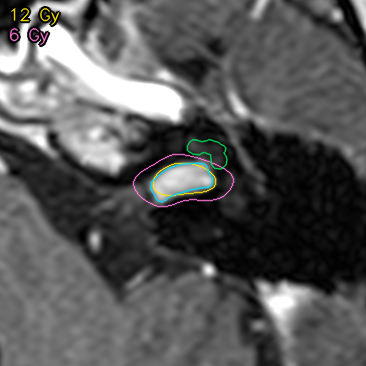
Gamma Knife treatment plan for a 67-year-old female patient, shown on enlarged axial MRI (50 mm across). The patient's right is on the left of the image.
Lower level, contrast-enhanced T1-weighted 3D gradient-echo.
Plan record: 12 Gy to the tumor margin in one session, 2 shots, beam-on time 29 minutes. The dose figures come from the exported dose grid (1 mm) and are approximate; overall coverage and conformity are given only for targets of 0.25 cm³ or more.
Cyan: the target, a left acoustic neuroma (vestibular schwannoma). Yellow: the 12 Gy prescription isodose line. Pink: the 6 Gy line, half the prescription. The green line outlines the left cochlea. The prescription line covers about 92% of the target on this slice. Part of the cochlea is inside the 6 Gy line here.
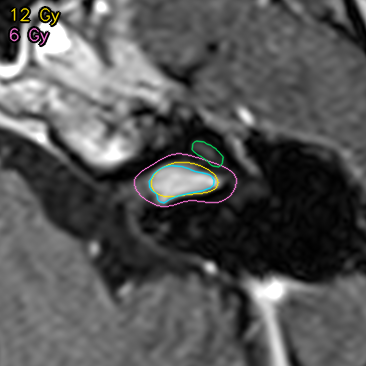
Level of the largest cross-section, contrast-enhanced T1-weighted 3D gradient-echo.
The prescription line covers about 94% of the target on this slice. Part of the cochlea is inside the 6 Gy line here.
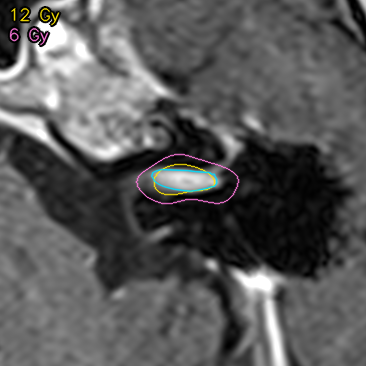
Contrast-enhanced T1-weighted 3D gradient-echo, upper part of the target.
The prescription line covers about 95% of the target on this slice.
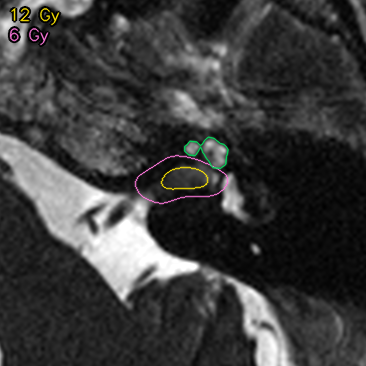
High-resolution T2-weighted (CISS), level of the cochlea.
Target 0.09 cm³, highest grid dose ~22 Gy.
Whole-cochlea dose: mean ~2.3 Gy, maximum ~8.1 Gy.